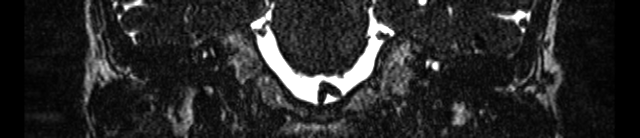
Coronal MRI of the internal auditory canals at 1.5 T in a female patient, from routine clinical care. The patient's right is on the left of the image. The slices were reformatted from a 3D acquisition.
T2-weighted, slice 26 of 69 (counted from the front, 0.4 mm apart).
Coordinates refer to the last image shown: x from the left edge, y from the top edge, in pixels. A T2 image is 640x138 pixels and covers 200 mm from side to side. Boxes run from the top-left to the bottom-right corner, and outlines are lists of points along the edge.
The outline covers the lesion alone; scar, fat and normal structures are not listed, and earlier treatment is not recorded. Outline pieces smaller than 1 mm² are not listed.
There is a left-sided vestibular schwannoma (acoustic neuroma), box {"x1": 412, "y1": 45, "x2": 424, "y2": 54}. On this slice it is 4.3 mm along its longest axis and 3.5 mm across. This is the most anterior slice with a tumor outline.
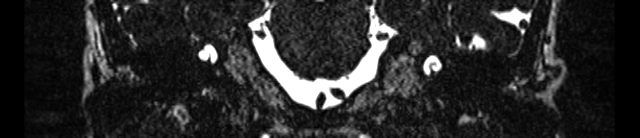
Slice 29 of 69, 1.2 mm further back.
Schwannoma, box {"x1": 406, "y1": 39, "x2": 424, "y2": 56}. On this slice it is 6.4 mm along its longest axis and 5.4 mm across.
These levels pass through the front part of a left vestibular schwannoma (acoustic neuroma) that spans 9.8 mm from front to back.